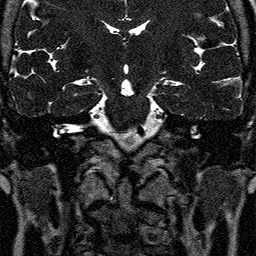
Coronal 1 T MRI through the temporal bones and posterior fossa of a woman; standard radiological display.
T2-weighted, slice 9 of 30 (counted from the front, 0.7 mm apart).
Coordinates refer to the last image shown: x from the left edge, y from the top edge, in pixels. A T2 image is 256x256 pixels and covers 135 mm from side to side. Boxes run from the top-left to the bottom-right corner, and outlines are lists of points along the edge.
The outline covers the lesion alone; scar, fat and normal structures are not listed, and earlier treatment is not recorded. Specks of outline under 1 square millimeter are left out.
Acoustic neuroma (vestibular schwannoma) on the left, box [175, 127, 189, 133]. It measures 7.8 x 4.5 mm on this slice (longest diameter and the width at right angles to it).
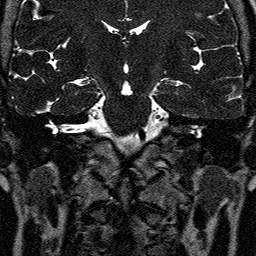
1.4 mm further back: slice 11/30.
Tumor: box [165, 126, 193, 134]. It measures 15 x 5.1 mm on this slice (longest diameter and the width at right angles to it). Compared with the bright fluid it appears gray.
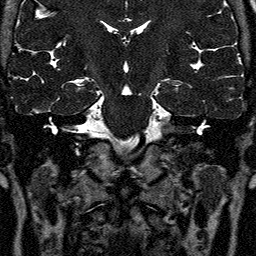
1.4 mm further back: slice 13/30.
Tumor: outline (159, 121), (161, 122), (161, 125), (162, 125), (163, 137), (166, 137), (166, 134), (188, 134), (188, 132), (190, 132), (190, 130), (192, 130), (190, 128), (190, 126), (174, 126), (174, 125), (170, 125), (170, 123), (164, 124), (164, 121). It measures 18 x 9.2 mm on this slice (longest diameter and the width at right angles to it). Compared with the bright fluid it appears gray.
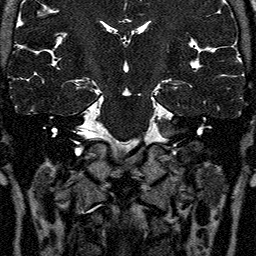
1.4 mm further back: slice 15/30.
Tumor: outline (154, 121), (158, 125), (160, 133), (163, 138), (169, 138), (174, 134), (187, 133), (190, 130), (188, 126), (172, 125), (172, 123), (169, 122), (169, 120), (164, 118), (161, 119), (161, 121). It measures 20 x 10 mm on this slice (longest diameter and the width at right angles to it).
The tumor is at its largest in this plane on slice 15: 20 x 10 mm. Over all slices it spans 13 mm from front to back, with a volume of 0.89 cm³.